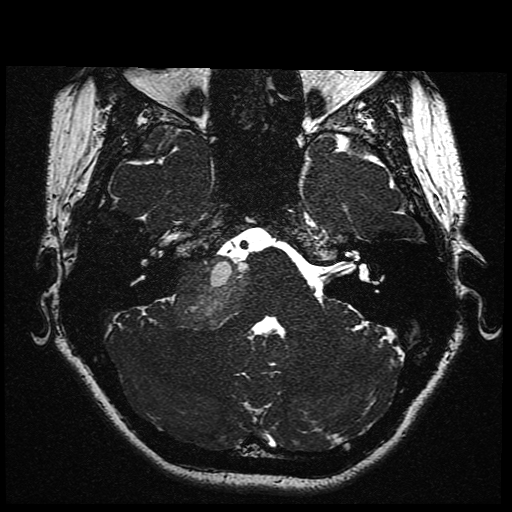
Axial 1.5 T MRI through the temporal bones and posterior fossa of a woman; standard radiological display.
High-resolution T2-weighted (FIESTA), slice 46 of 96 (counted upward, 0.4 mm apart).
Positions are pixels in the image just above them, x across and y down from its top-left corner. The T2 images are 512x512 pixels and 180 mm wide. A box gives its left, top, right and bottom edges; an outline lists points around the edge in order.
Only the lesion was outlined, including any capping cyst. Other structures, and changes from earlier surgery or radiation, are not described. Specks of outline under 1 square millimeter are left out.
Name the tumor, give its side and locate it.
Acoustic neuroma (vestibular schwannoma) on the right, box {"x1": 174, "y1": 255, "x2": 251, "y2": 331}. It measures 33 x 26 mm on this slice (longest diameter and the width at right angles to it). Its signal is lower than that of CSF on this sequence.
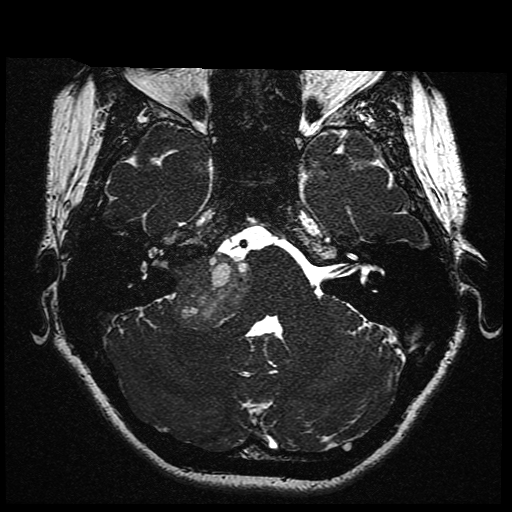
Slice 49 of 96, 1.2 mm higher.
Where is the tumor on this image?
The tumor on this image: box {"x1": 169, "y1": 254, "x2": 252, "y2": 331}. It measures 34 x 29 mm on this slice (longest diameter and the width at right angles to it).
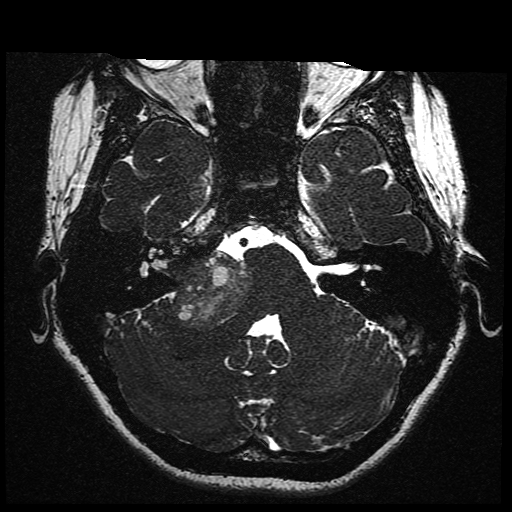
Slice 52 of 96, 1.2 mm higher.
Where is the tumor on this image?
The tumor on this image: box {"x1": 168, "y1": 250, "x2": 252, "y2": 331}. It measures 33 x 30 mm on this slice (longest diameter and the width at right angles to it).
Largest axial size 34 x 29 mm, craniocaudal extent 33 mm, volume 10.2 cm³ (from the T2 outlines on all slices).